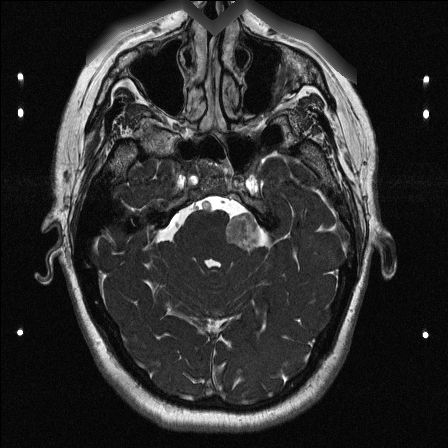
Axial MRI of the head at 1.5 T in a 69-year-old woman, acquired for Gamma Knife radiosurgery planning. The patient's right is on the left of the image.
Thin-slice T2-weighted CISS image, slice 32/80 from the bottom; slice spacing 1.5 mm.
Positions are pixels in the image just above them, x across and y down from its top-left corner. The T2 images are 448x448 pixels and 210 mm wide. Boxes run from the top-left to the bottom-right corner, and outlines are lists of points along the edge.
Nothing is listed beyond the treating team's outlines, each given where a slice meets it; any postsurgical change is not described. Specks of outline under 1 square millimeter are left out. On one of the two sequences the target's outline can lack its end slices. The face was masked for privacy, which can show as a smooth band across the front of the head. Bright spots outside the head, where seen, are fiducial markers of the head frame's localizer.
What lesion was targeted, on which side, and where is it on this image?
Vestibular schwannoma (acoustic neuroma) on the left, outline (252,216), (257,224), (257,243), (253,248), (248,251), (234,244), (227,243), (225,229), (228,222), (243,214). It measures 18 x 15 mm on this slice (longest diameter and the width at right angles to it). It is darker than the cerebrospinal fluid.
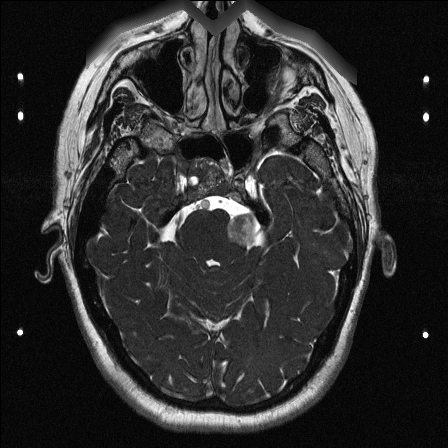
Thin-slice T2-weighted CISS, one slice higher (33/80).
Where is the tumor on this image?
Tumor: outline (251,245), (239,245), (229,240), (227,232), (228,224), (231,221), (242,217), (248,215), (251,217), (253,222), (254,236). It measures 15 x 15 mm on this slice (longest diameter and the width at right angles to it).
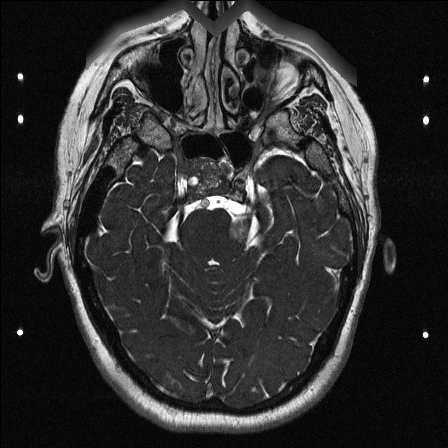
Thin-slice T2-weighted CISS, one slice higher (34/80).
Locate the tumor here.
Tumor: outline (247,239), (243,240), (237,240), (232,237), (229,234), (229,229), (231,224), (237,221), (242,221), (247,229). It measures 10 x 8.9 mm on this slice (longest diameter and the width at right angles to it).
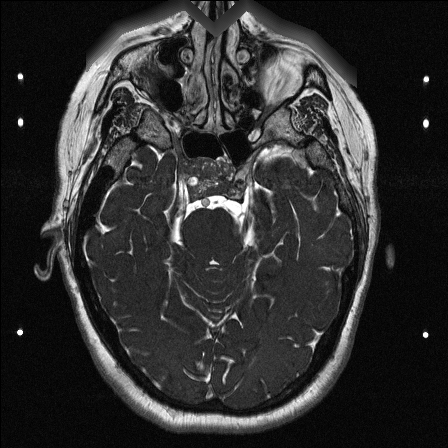
Thin-slice T2-weighted CISS, one slice higher (35/80).
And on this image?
Tumor: box (x1=233 y1=224 x2=239 y2=234). It measures 4.8 x 3.2 mm on this slice (longest diameter and the width at right angles to it).
These levels pass through the upper part of the tumor, which is 21 mm tall in all.